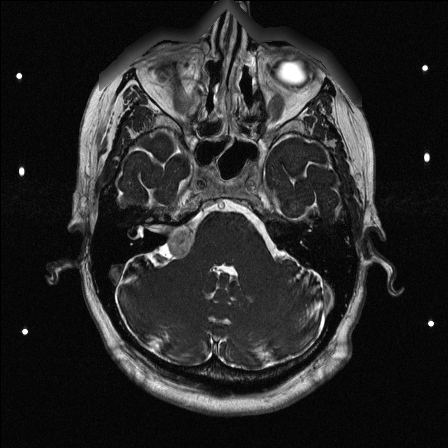
63-year-old female patient. Axial 1.5 T MRI through the skull base and posterior fossa, done to plan Gamma Knife treatment; right side of the patient on the left.
Slice 26 of 80, CISS (1.5 mm spacing, numbered from below).
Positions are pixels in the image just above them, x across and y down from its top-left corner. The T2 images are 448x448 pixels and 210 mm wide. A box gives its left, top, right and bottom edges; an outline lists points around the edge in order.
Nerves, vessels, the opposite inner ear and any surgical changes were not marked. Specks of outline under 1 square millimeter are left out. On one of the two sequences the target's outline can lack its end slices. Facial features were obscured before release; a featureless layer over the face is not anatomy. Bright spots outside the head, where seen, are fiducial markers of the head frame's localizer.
There is a right-sided acoustic neuroma (vestibular schwannoma), box x1=163, y1=226, x2=194, y2=258. On this slice it is 17 mm along its longest axis and 13 mm across. Its signal is lower than that of CSF on this sequence.
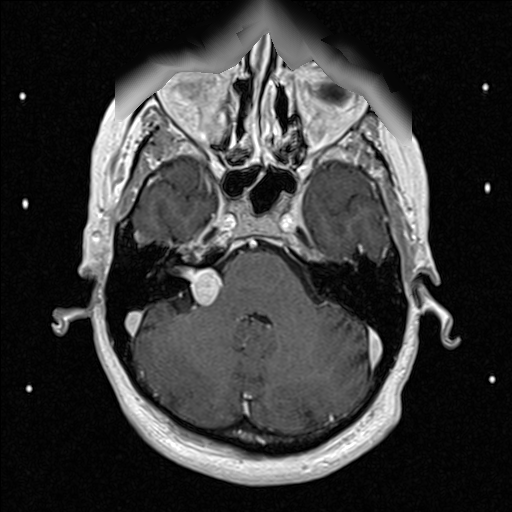
The matching contrast-enhanced T1-weighted 3D gradient-echo slice (45 of 120).
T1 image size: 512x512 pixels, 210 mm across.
Schwannoma, box x1=183, y1=268, x2=222, y2=306. On this slice it is 18 mm along its longest axis and 14 mm across. Enhancement is strong and mostly uniform.
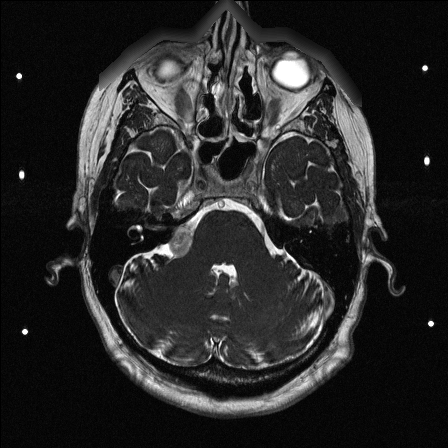
Slice 27 of 80, CISS.
Schwannoma, box x1=170, y1=227, x2=192, y2=256. On this slice it is 14 mm along its longest axis and 11 mm across.
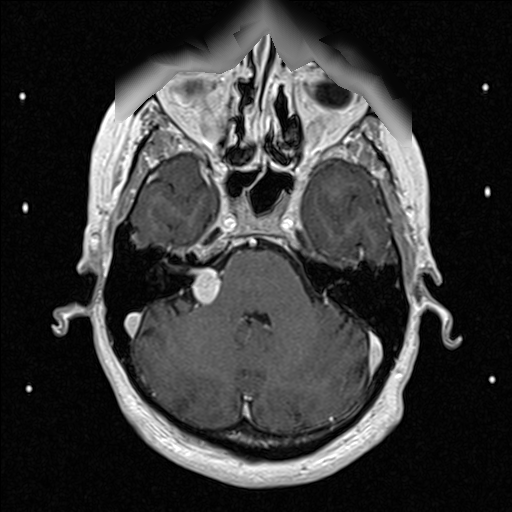
The matching contrast-enhanced T1-weighted 3D gradient-echo slice (46 of 120).
Schwannoma, box x1=191, y1=268, x2=221, y2=304. On this slice it is 16 mm along its longest axis and 13 mm across.
Largest axial size 18 x 14 mm, craniocaudal extent 14 mm, volume 1.1 cm³ (from the T1 outlines on all slices).